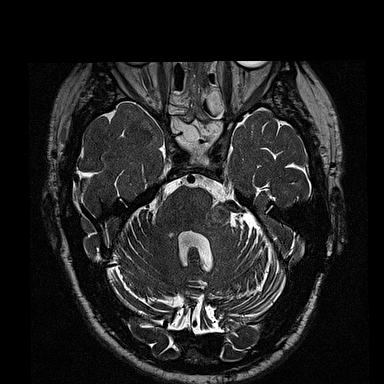
Routine clinical MRI of the inner ear region (axial, 3 T), male patient; right side of the patient on the left.
Heavily T2-weighted, slice 45 of 60 (counted upward, 0.5 mm apart).
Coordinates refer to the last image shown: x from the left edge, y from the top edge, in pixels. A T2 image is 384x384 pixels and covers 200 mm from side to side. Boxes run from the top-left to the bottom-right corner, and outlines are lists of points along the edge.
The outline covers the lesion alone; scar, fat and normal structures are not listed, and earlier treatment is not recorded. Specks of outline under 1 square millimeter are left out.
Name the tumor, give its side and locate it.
Vestibular schwannoma on the left, outline (241,208), (232,200), (227,200), (226,202), (219,203), (213,206), (212,208), (210,208), (208,210), (208,212), (206,213), (205,225), (208,228), (220,228), (229,219), (229,213), (230,212), (240,213). On this slice it is 21 mm along its longest axis and 12 mm across. It is darker than the cerebrospinal fluid.
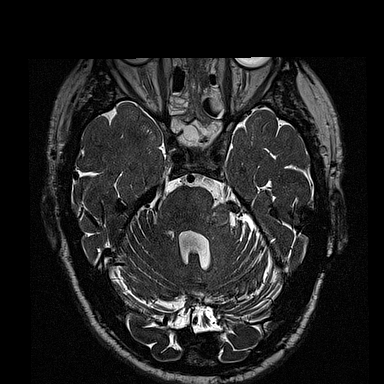
1 mm higher: slice 47/60.
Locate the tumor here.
Schwannoma, outline (240,207), (232,202), (227,202), (226,204), (219,204), (215,208), (208,210), (205,216), (206,222), (210,226), (213,226), (215,228), (222,228), (228,222), (228,211), (231,211), (233,214), (237,214), (240,212). On this slice it is 19 mm along its longest axis and 12 mm across.
These levels pass through the upper part of the tumor, which is 21 mm tall in all.